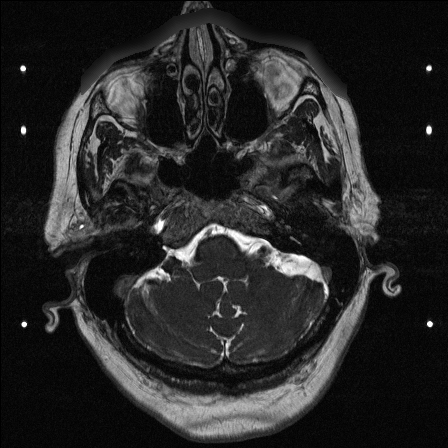
MRI through the posterior fossa, axial plane, 1.5 T. 66-year-old woman; planning study for stereotactic radiosurgery. Anterior is up and the patient's left is on the viewer's right.
CISS image, slice 20/80 from the bottom; slice spacing 1.5 mm.
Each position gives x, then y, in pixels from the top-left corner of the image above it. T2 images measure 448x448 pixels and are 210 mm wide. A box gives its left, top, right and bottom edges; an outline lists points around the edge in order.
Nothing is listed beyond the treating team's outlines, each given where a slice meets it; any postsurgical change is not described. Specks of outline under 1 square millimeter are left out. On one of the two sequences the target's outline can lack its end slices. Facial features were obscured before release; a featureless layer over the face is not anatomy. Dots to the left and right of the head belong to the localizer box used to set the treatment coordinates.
Cochlea on the left, box x1=280, y1=220, x2=284, y2=223.
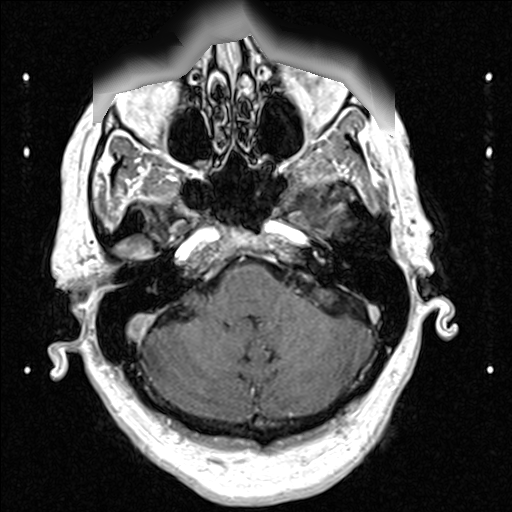
T1-weighted with contrast image, slice 41/120 from the bottom; slice spacing 1.5 mm.
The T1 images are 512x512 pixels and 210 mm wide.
There is a left-sided vestibular schwannoma, box x1=303, y1=274, x2=313, y2=282. It measures 4.4 x 2.9 mm on this slice (longest diameter and the width at right angles to it). The tumor's outline begins on this slice and continues upward.
Cochlea on the left, box x1=318, y1=247, x2=327, y2=257.
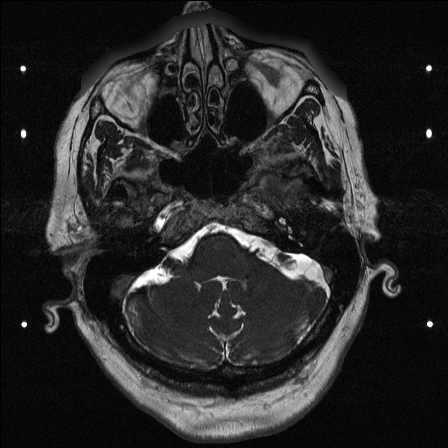
The matching CISS slice (21 of 80).
Cochlea on the left, box x1=279, y1=217, x2=286, y2=226.
These levels pass through the lower part of the tumor, which is 9 mm tall in all.
At their closest over all slices, the outlines of the tumor and the cochlea are 1.5 mm apart.